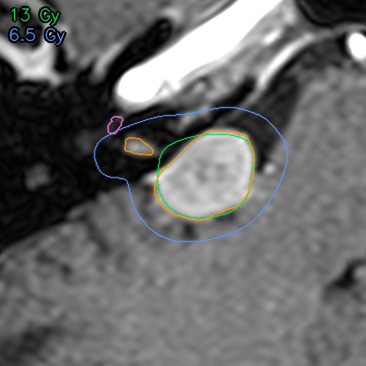
Gamma Knife treatment plan for a 51-year-old woman, shown on enlarged axial MRI (50 mm across). The patient's right is on the left of the image.
Lower level, contrast-enhanced T1-weighted 3D gradient-echo.
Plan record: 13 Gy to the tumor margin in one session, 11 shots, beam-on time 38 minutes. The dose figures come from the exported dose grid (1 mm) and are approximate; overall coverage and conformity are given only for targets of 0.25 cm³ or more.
The orange line is the outline of the target, a right vestibular schwannoma. The green line is the prescription isodose, 13 Gy, and the blue line is half of it, 6.5 Gy. Pink: the right cochlea. The prescription line covers about 90% of the target on this slice.
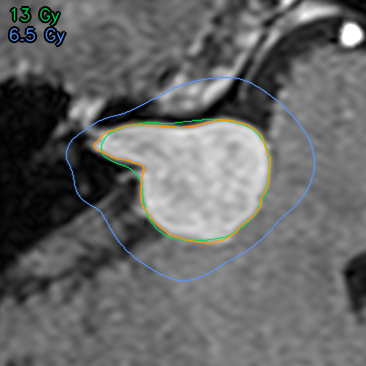
Level of the largest cross-section, contrast-enhanced T1-weighted 3D gradient-echo.
Here practically all of the target lies within the prescription isodose.
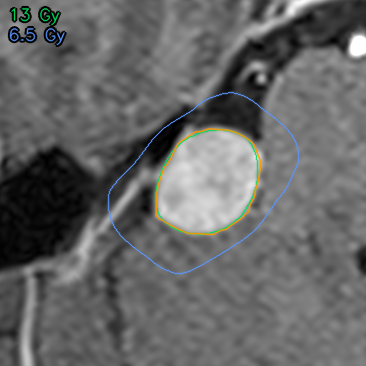
Contrast-enhanced T1-weighted 3D gradient-echo, upper part of the target.
The prescription line covers about 97% of the target on this slice.
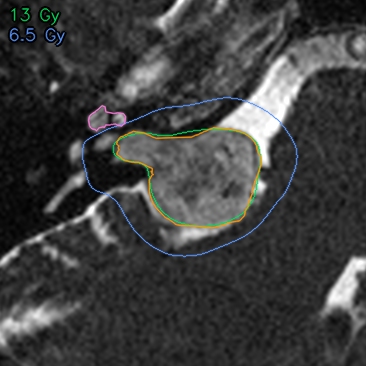
Cochlear level, thin-slice T2-weighted CISS.
The prescription line covers about 98% of the target on this slice.
Target 3.2 cm³; prescription isodose volume 3.3 cm³; coverage ~97%; selectivity ~0.95; Paddick conformity index ~0.92; gradient index ~2.7; maximum dose ~25 Gy (prescription at the 52% isodose).
Over all its slices, the cochlea receives a mean dose of about 4.6 Gy and a maximum of about 8.5 Gy.